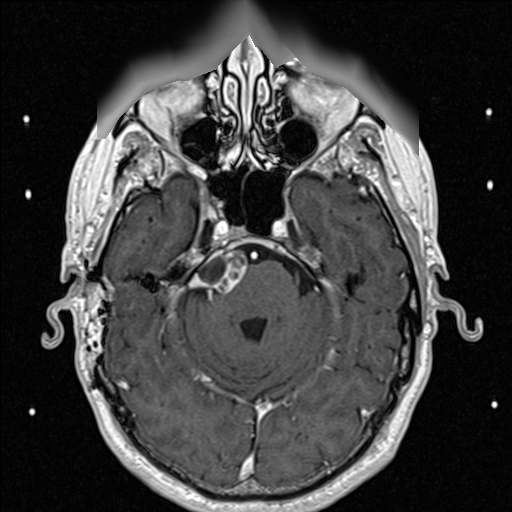
67-year-old man. Axial 1.5 T MRI through the skull base and posterior fossa, done to plan Gamma Knife treatment; right side of the patient on the left.
Contrast-enhanced T1-weighted, slice 40 of 120 (counted upward, 1.5 mm apart).
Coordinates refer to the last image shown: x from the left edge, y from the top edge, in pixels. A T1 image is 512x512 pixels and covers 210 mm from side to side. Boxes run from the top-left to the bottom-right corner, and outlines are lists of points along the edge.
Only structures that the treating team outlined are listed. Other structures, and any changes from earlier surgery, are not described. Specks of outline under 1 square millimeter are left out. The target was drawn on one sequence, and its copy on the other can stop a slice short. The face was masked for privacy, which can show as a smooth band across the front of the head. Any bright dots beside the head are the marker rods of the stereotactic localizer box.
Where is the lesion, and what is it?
Right vestibular schwannoma: box left=190, top=250, right=248, bottom=294. Longest in-plane diameter 26 mm, perpendicular width 16 mm. It is largely non-enhancing inside, a cystic-looking pattern.
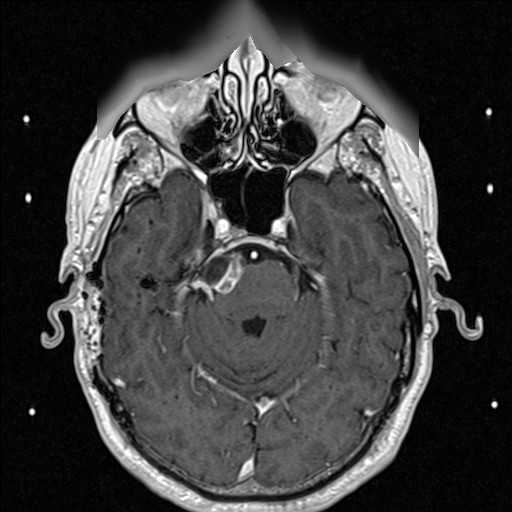
Slice 41 of 120, contrast-enhanced T1-weighted.
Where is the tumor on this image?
Tumor: box left=189, top=252, right=246, bottom=295. Longest in-plane diameter 25 mm, perpendicular width 16 mm.
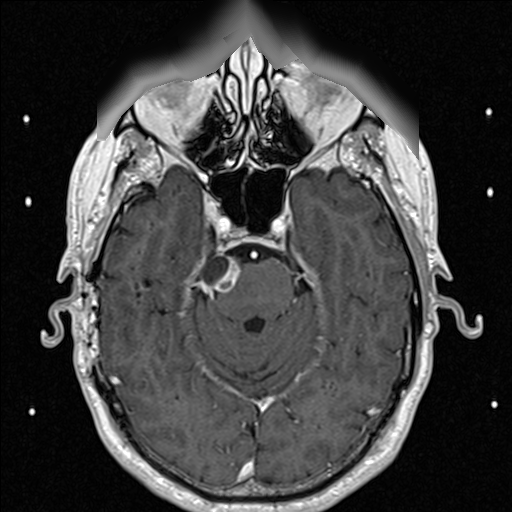
Slice 42 of 120, contrast-enhanced T1-weighted.
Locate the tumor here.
Tumor: box left=190, top=254, right=242, bottom=294. Longest in-plane diameter 23 mm, perpendicular width 16 mm. A large part of the lesion stays dark after contrast.
These levels pass through the upper part of a right vestibular schwannoma that spans 24 mm from bottom to top.